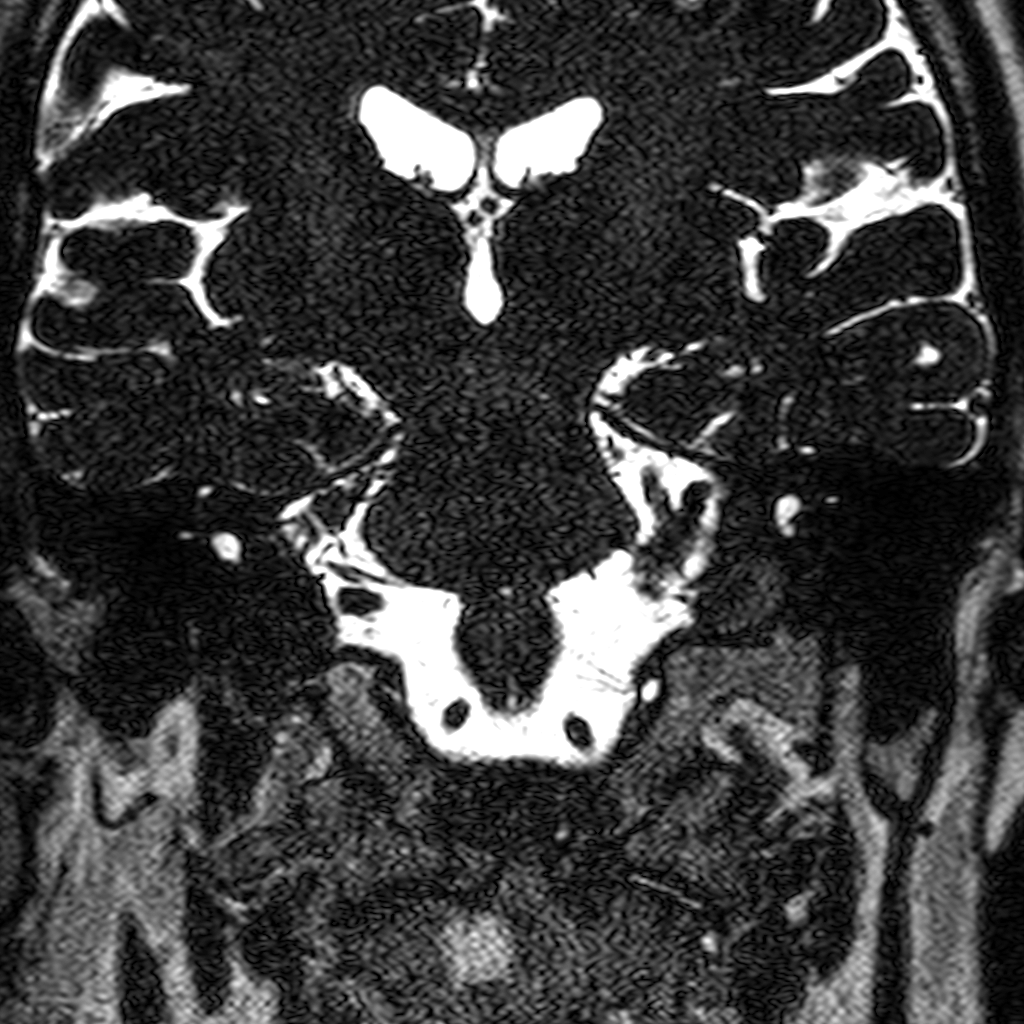
Coronal 1.5 T MRI through the temporal bones and posterior fossa of a male patient; standard radiological display.
High-resolution T2-weighted (DRIVE), slice 41 of 70 (counted from the front, 0.6 mm apart).
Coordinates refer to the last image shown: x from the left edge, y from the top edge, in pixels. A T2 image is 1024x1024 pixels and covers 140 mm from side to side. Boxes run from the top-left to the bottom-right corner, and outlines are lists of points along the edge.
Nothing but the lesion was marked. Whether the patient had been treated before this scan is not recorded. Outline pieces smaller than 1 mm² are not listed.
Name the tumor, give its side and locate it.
Left acoustic neuroma (vestibular schwannoma): box (x1=630 y1=486 x2=711 y2=597). On this slice it is 18 mm along its longest axis and 8.9 mm across. Its signal is lower than that of CSF on this sequence.
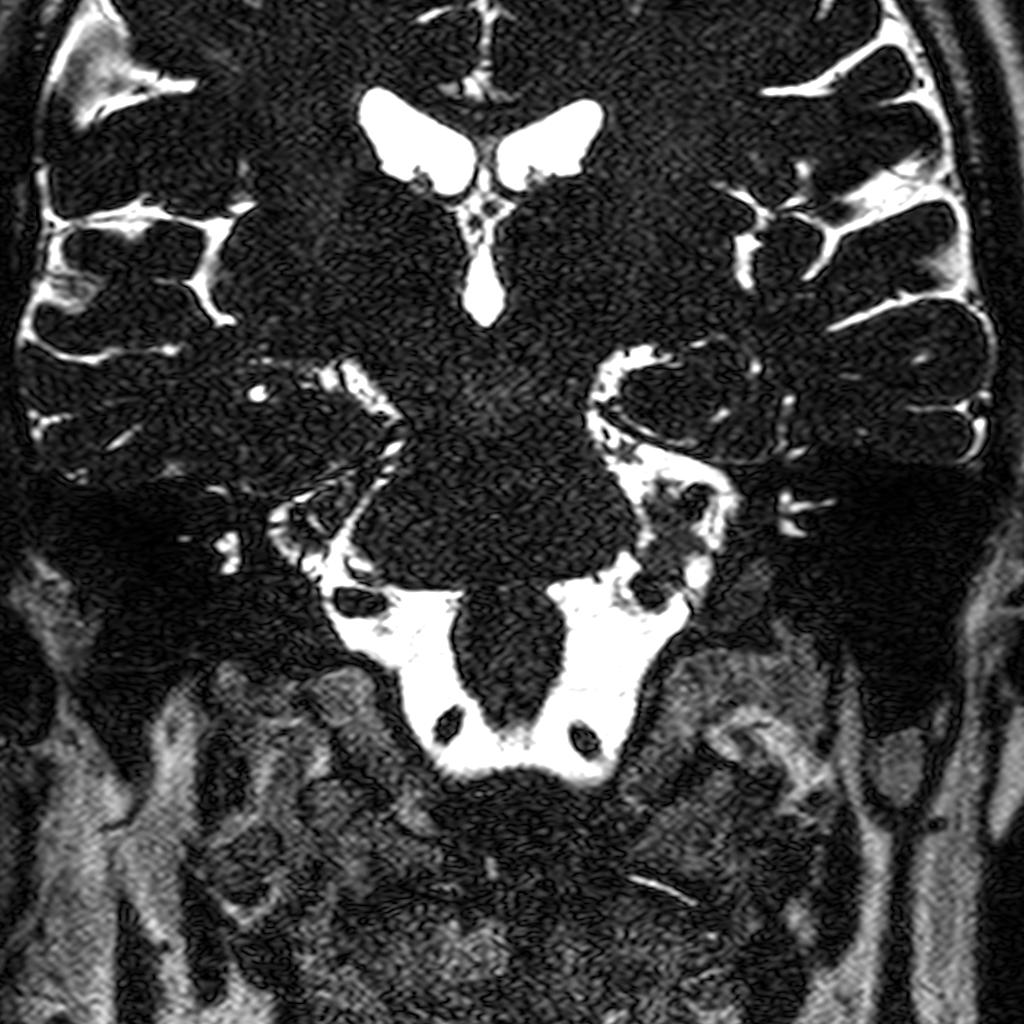
Slice 43 of 70, 1.2 mm further back.
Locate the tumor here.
Schwannoma, box (x1=625 y1=486 x2=713 y2=599). On this slice it is 18 mm along its longest axis and 11 mm across. It is darker than the cerebrospinal fluid.
These levels pass through the middle part of a left acoustic neuroma (vestibular schwannoma) that spans 20 mm from front to back.